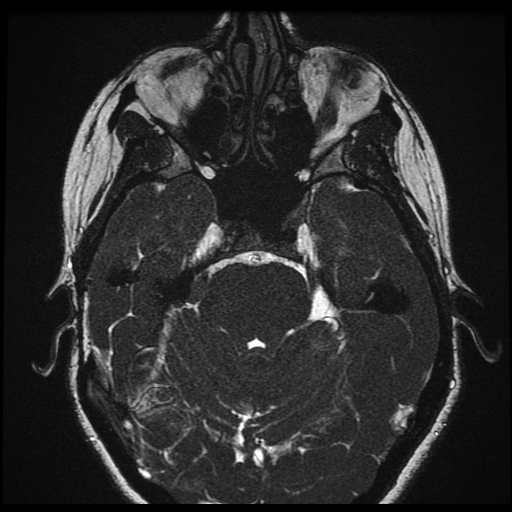
Routine clinical MRI of the inner ear region (axial, 1.5 T), female patient; right side of the patient on the left.
Slice 59 of 84, high-resolution T2-weighted (FIESTA) (0.5 mm spacing, numbered from below).
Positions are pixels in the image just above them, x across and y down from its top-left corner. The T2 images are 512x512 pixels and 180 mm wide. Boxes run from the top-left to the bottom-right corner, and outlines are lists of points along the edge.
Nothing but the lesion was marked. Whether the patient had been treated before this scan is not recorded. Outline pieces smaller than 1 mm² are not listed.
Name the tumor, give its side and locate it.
On the patient's right side there is a vestibular schwannoma: outline [205, 276], [202, 276], [199, 280], [195, 281], [192, 284], [192, 293], [188, 297], [188, 299], [190, 301], [199, 301], [202, 298], [202, 296], [206, 290], [206, 280], [207, 280], [207, 278]. It measures 10 x 5.5 mm on this slice (longest diameter and the width at right angles to it). It is darker than the cerebrospinal fluid.
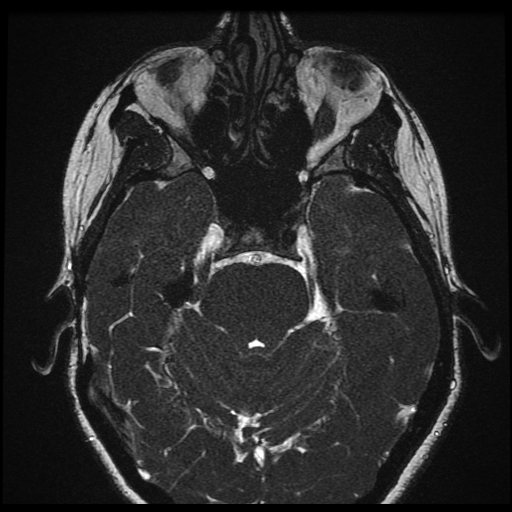
Slice 61 of 84, 1 mm higher.
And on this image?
Schwannoma, box left=189, top=286, right=204, bottom=302. It measures 6.6 x 4.5 mm on this slice (longest diameter and the width at right angles to it).
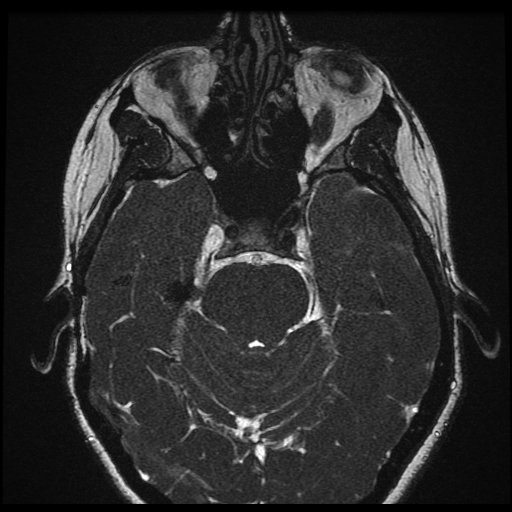
Slice 63 of 84, 1 mm higher.
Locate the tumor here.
Schwannoma, box left=190, top=289, right=201, bottom=300. It measures 4.2 x 3.8 mm on this slice (longest diameter and the width at right angles to it).
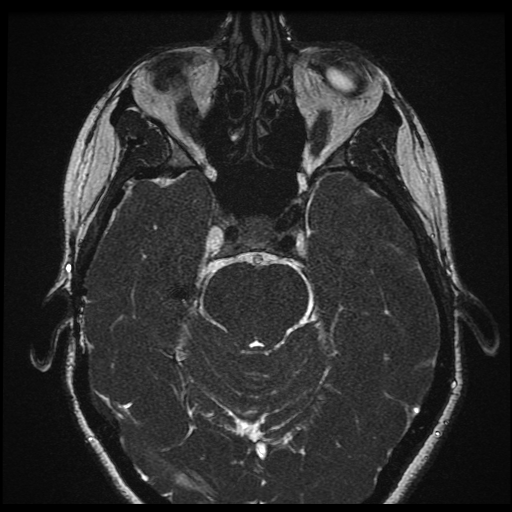
Slice 65 of 84, 1 mm higher.
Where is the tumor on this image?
Schwannoma, box left=192, top=289, right=198, bottom=299. It measures 3.5 x 2.4 mm on this slice (longest diameter and the width at right angles to it). This is the highest slice with a tumor outline.
These levels pass through the upper part of the tumor, which is 20 mm tall in all.